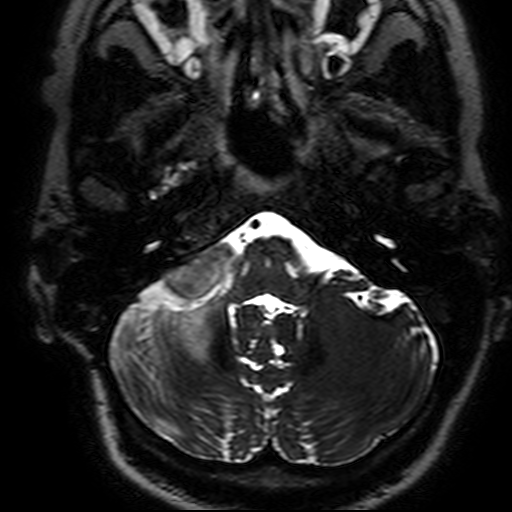
Axial MRI of the internal auditory canals at 3 T in a woman, from routine clinical care. The patient's right is on the left of the image. The slices are somewhat oblique; heights and depths follow the stack.
Slice 36 of 76, T2-weighted 3D DRIVE (0.5 mm spacing, numbered from below).
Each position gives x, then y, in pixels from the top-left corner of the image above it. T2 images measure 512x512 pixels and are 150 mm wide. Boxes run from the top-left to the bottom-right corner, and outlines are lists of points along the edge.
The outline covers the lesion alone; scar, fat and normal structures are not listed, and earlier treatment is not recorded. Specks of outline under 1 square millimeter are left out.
Right vestibular schwannoma: outline (236 250), (227 243), (212 245), (187 263), (167 272), (164 276), (165 284), (180 297), (186 300), (197 300), (225 281), (227 275), (237 264). On this slice it is 23 mm along its longest axis and 13 mm across. It is darker than the cerebrospinal fluid.
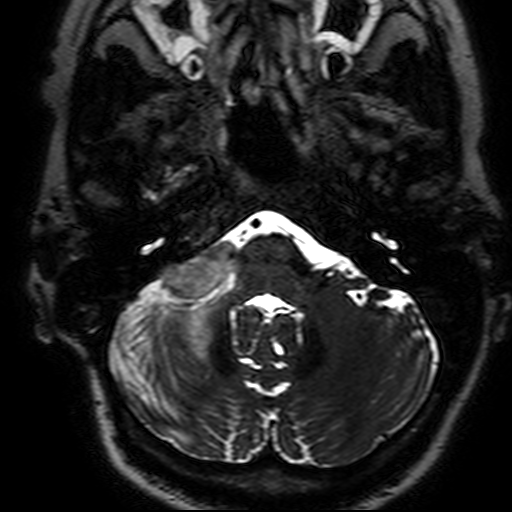
1 mm higher: slice 38/76.
Tumor: outline (239 252), (230 241), (211 245), (186 261), (168 266), (163 275), (162 285), (184 299), (202 298), (218 288), (237 270). On this slice it is 24 mm along its longest axis and 13 mm across. Its signal is lower than that of CSF on this sequence.
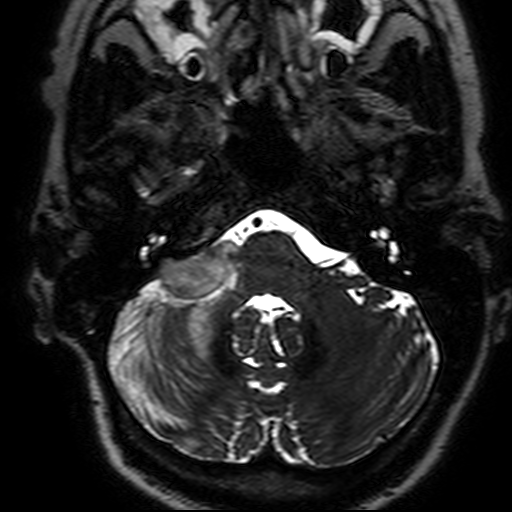
1 mm higher: slice 40/76.
Tumor: outline (238 246), (232 240), (224 240), (206 247), (192 257), (180 260), (165 259), (160 268), (161 282), (179 299), (205 297), (230 280), (240 267), (242 257). On this slice it is 25 mm along its longest axis and 14 mm across. Compared with the bright fluid it appears gray.
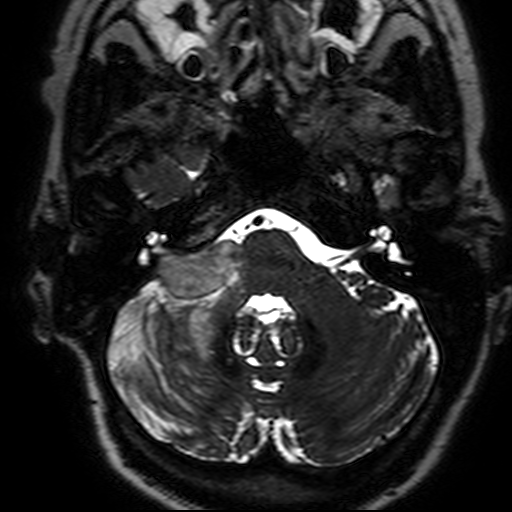
1 mm higher: slice 42/76.
Tumor: outline (245 250), (234 240), (225 239), (193 254), (165 254), (160 257), (157 273), (173 297), (182 300), (203 299), (223 288), (245 266). On this slice it is 27 mm along its longest axis and 16 mm across.
These levels pass through the lower part of a right vestibular schwannoma that spans 18 mm from bottom to top.